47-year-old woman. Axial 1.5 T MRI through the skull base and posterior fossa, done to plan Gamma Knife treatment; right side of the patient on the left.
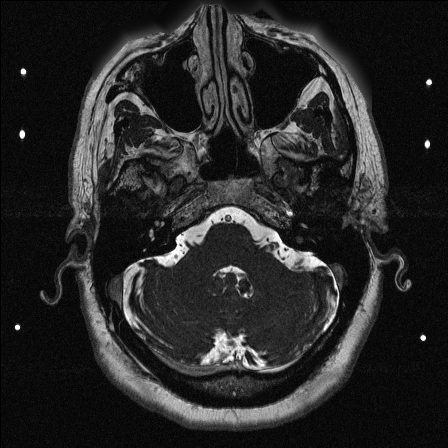
Heavily T2-weighted 3D CISS, slice 42 of 80 (counted upward, 1 mm apart).
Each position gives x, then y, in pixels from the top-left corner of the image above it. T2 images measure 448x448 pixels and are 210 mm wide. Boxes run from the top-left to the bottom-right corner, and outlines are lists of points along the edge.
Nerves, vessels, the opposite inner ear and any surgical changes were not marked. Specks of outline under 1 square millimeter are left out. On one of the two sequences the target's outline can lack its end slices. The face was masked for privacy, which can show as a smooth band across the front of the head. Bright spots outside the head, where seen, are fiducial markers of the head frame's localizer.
Cochlea on the right, 2 parts, box {"x1": 161, "y1": 222, "x2": 164, "y2": 226}; box {"x1": 156, "y1": 221, "x2": 158, "y2": 226}.
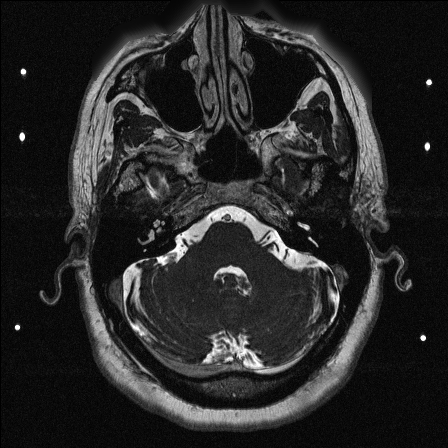
Next slice up, heavily T2-weighted 3D CISS (43 of 80).
Cochlea on the right, 3 parts, box {"x1": 153, "y1": 219, "x2": 160, "y2": 227}; box {"x1": 156, "y1": 227, "x2": 161, "y2": 233}; box {"x1": 161, "y1": 221, "x2": 165, "y2": 225}.
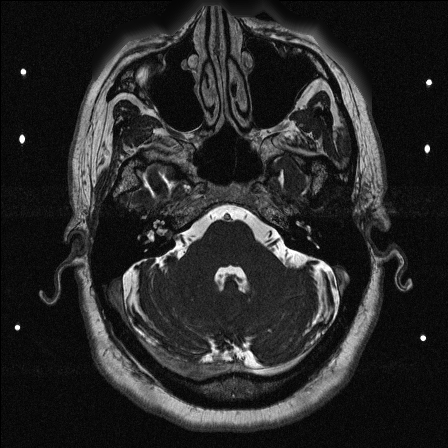
Next slice up, heavily T2-weighted 3D CISS (44 of 80).
Cochlea on the right, 2 parts, box {"x1": 153, "y1": 219, "x2": 160, "y2": 228}; box {"x1": 161, "y1": 221, "x2": 165, "y2": 225}.
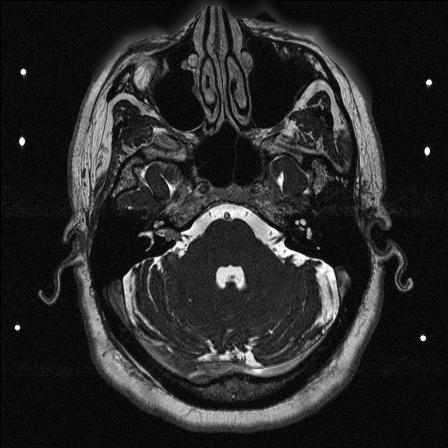
Next slice up, heavily T2-weighted 3D CISS (45 of 80).
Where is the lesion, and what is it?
Right vestibular schwannoma: box {"x1": 164, "y1": 229, "x2": 179, "y2": 241}. On this slice it is 7.4 mm along its longest axis and 5.7 mm across. Compared with the bright fluid it appears gray.
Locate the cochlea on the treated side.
Cochlea on the right, box {"x1": 154, "y1": 221, "x2": 164, "y2": 228}.
These levels pass through the lower part of a right vestibular schwannoma that spans 6 mm from bottom to top.
At their closest over all slices, the outlines of the tumor and the cochlea are 2.6 mm apart.